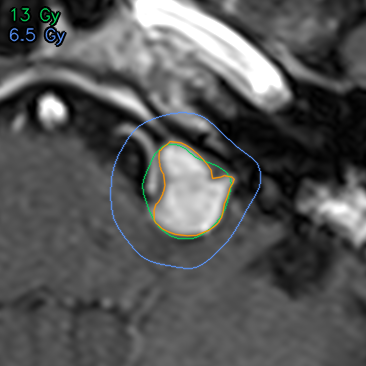
Close-up axial MR images (50 mm field) with the lines of a single-session Gamma Knife plan; 65-year-old female patient, patient's left on the viewer's right.
Lower level, contrast-enhanced T1-weighted 3D gradient-echo.
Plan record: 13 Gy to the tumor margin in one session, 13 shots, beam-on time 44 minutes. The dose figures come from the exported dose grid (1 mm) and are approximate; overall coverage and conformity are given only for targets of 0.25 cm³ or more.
The orange line is the outline of the target, a left vestibular schwannoma. The green line is the prescription isodose, 13 Gy, and the blue line is half of it, 6.5 Gy. On this slice about 96% of the target is inside the prescription isodose.
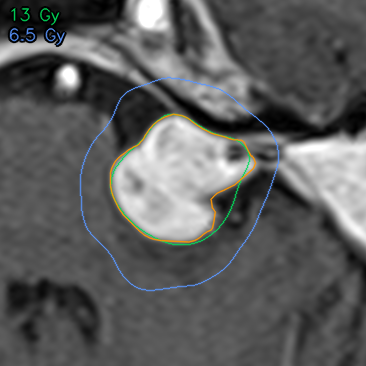
Contrast-enhanced T1-weighted 3D gradient-echo, largest cross-section of the target.
On this slice about 98% of the target is inside the prescription isodose.
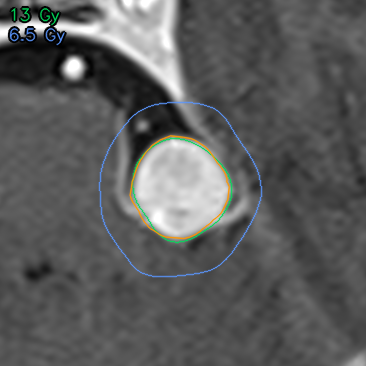
Contrast-enhanced T1-weighted 3D gradient-echo, upper part of the target.
On this slice about 96% of the target is inside the prescription isodose.
The target volume is 3.3 cm³ and the prescription isodose volume is 3.5 cm³. Coverage is about 96% and selectivity about 0.91, for a Paddick conformity index of about 0.87. The gradient index is about 2.9. The maximum dose is about 23 Gy, so the prescription falls on the 56% isodose.